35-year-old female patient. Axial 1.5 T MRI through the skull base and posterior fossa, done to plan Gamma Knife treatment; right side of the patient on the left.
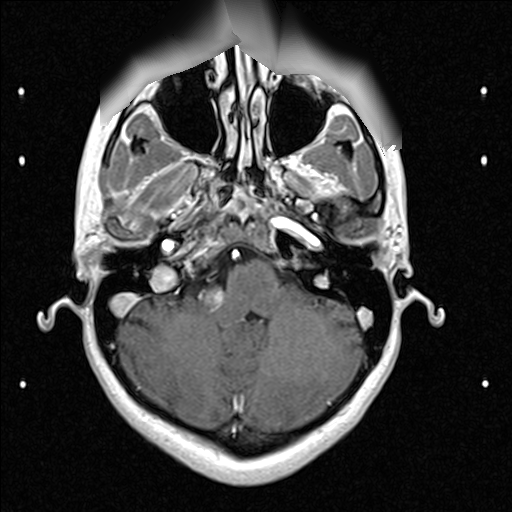
T1-weighted with contrast image, slice 36/120 from the bottom; slice spacing 1.5 mm.
FINDINGS:
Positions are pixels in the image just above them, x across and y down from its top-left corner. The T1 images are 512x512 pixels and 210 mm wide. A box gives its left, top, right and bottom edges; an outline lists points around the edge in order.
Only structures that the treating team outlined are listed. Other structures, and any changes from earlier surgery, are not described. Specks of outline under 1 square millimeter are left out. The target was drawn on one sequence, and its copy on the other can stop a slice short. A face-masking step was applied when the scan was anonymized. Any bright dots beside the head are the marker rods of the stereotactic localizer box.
There is a right-sided vestibular schwannoma (acoustic neuroma), box {"x1": 203, "y1": 288, "x2": 225, "y2": 305}. Longest in-plane diameter 9.3 mm, perpendicular width 6.7 mm. The lesion enhances. This is the lowest slice with a tumor outline.
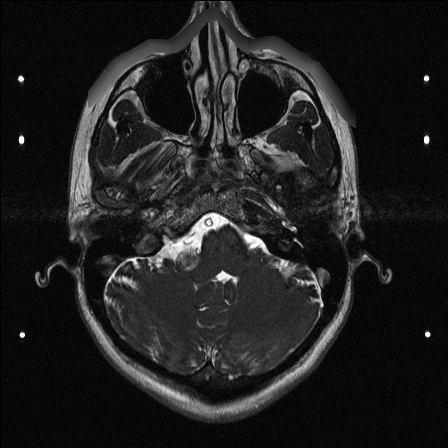
Nearly the same level, thin-slice T2-weighted CISS, slice 23/80.
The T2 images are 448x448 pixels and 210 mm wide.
Schwannoma, box {"x1": 177, "y1": 249, "x2": 200, "y2": 267}. Longest in-plane diameter 11 mm, perpendicular width 8.2 mm. Compared with the bright fluid it appears gray.
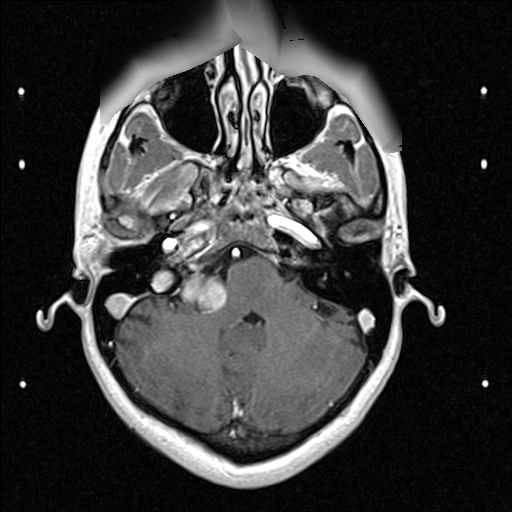
T1-weighted with contrast, one slice higher (37/120).
Schwannoma, box {"x1": 182, "y1": 276, "x2": 228, "y2": 311}. Longest in-plane diameter 19 mm, perpendicular width 15 mm. The lesion enhances.
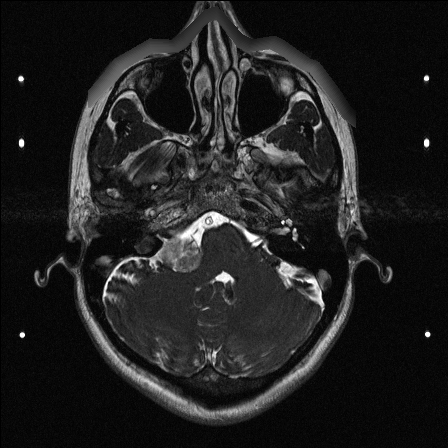
Nearly the same level, thin-slice T2-weighted CISS, slice 24/80.
Schwannoma, box {"x1": 161, "y1": 239, "x2": 203, "y2": 271}. Longest in-plane diameter 19 mm, perpendicular width 16 mm.
Summary:
These levels pass through the lower part of a right vestibular schwannoma (acoustic neuroma) that spans 21 mm from bottom to top.